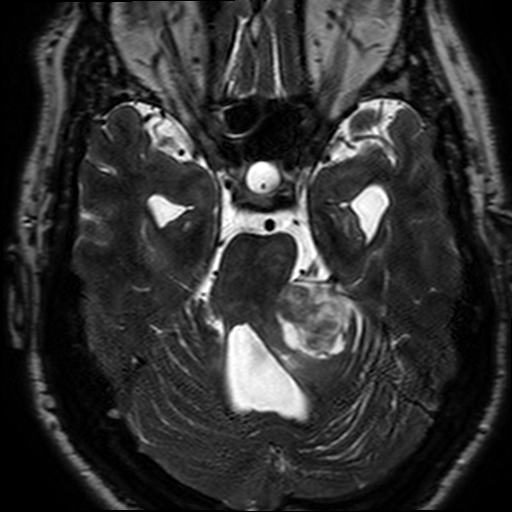
Axial 3 T MRI through the temporal bones and posterior fossa of a male patient; standard radiological display. The plane is angled, so extents across slices are measured along the stack.
Slice 43 of 60, T2-weighted (0.8 mm spacing, numbered from below).
FINDINGS:
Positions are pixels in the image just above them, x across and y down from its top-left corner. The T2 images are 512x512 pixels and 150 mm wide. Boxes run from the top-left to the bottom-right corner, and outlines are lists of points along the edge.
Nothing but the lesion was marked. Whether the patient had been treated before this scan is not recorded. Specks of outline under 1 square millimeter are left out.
Acoustic neuroma (vestibular schwannoma) on the left, outline (294,282), (279,291), (275,300), (281,338), (293,351), (302,352), (317,361), (329,360), (348,347), (353,331), (354,305), (334,285). Longest in-plane diameter 26 mm, perpendicular width 23 mm.
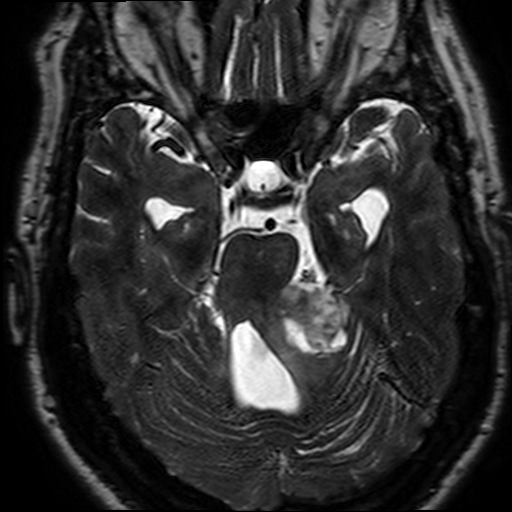
Slice 45 of 60, 1.5 mm higher.
Tumor: outline (288,283), (276,295), (275,321), (282,338), (289,347), (321,360), (339,353), (348,344), (350,310), (344,300), (321,284), (303,281). Longest in-plane diameter 26 mm, perpendicular width 21 mm.
Impression:
These levels pass through the upper part of a left acoustic neuroma (vestibular schwannoma) that spans 33 mm from bottom to top.